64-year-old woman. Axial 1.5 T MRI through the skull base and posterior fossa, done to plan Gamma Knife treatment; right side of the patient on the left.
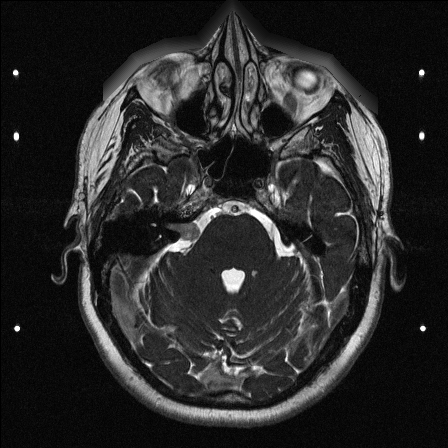
Heavily T2-weighted 3D CISS image, slice 35/80 from the bottom; slice spacing 1.5 mm.
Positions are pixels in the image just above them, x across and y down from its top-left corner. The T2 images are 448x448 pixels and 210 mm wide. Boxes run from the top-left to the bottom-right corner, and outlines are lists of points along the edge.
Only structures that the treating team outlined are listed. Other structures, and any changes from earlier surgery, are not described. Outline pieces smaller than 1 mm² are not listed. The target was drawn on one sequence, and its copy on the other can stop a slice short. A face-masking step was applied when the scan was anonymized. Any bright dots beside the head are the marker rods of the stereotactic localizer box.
Vestibular schwannoma on the right, box x1=170, y1=223, x2=199, y2=240. It measures 14 x 8.5 mm on this slice (longest diameter and the width at right angles to it). Its signal is lower than that of CSF on this sequence.
This level passes through the middle part of the tumor, which is 9 mm tall in all.